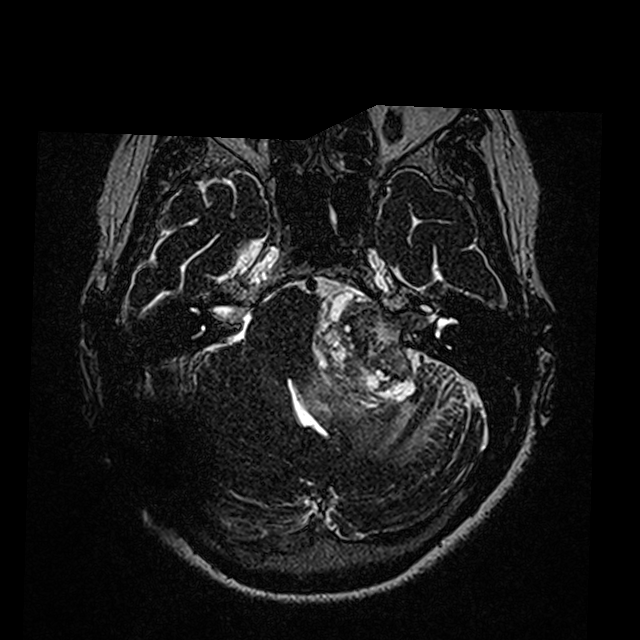
Routine MRI of the internal auditory meatuses and cerebellopontine angles, axial plane, 1.5 T, woman. The patient's left is on the viewer's right.
High-resolution T2-weighted (SPACE), slice 60 of 104 (counted upward, 0.6 mm apart).
FINDINGS:
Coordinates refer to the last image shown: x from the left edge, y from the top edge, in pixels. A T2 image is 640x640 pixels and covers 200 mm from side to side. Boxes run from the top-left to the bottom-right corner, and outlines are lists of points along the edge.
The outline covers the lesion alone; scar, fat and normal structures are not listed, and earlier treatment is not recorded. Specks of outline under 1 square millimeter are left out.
There is a left-sided vestibular schwannoma, outline (321 295), (312 330), (314 369), (333 375), (341 386), (365 400), (385 401), (395 407), (408 399), (416 382), (401 340), (424 327), (427 320), (414 313), (393 312), (377 297), (356 287). It measures 42 x 37 mm on this slice (longest diameter and the width at right angles to it).
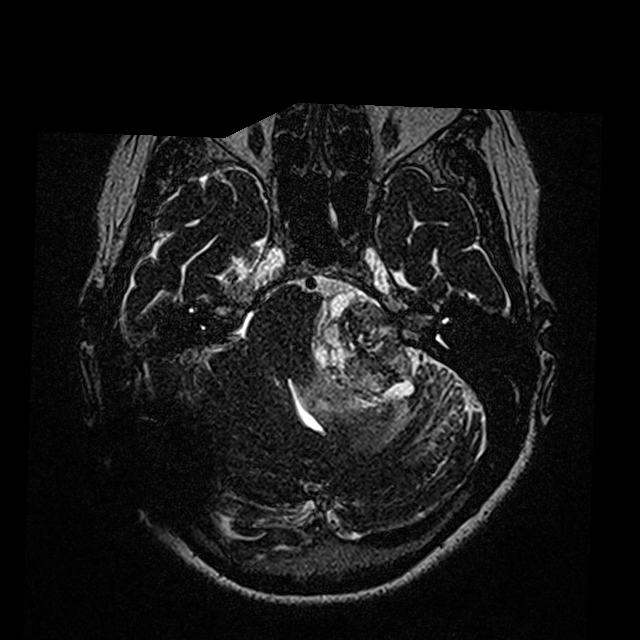
Slice 62 of 104, 1.2 mm higher.
The tumor on this image: 2 parts, outline (323 299), (310 339), (310 365), (338 392), (359 394), (385 405), (412 396), (416 382), (384 308), (351 292); outline (405 320), (406 326), (412 332), (422 332), (422 331), (426 330), (430 325), (430 321), (428 320), (428 318), (426 318), (422 315), (408 316).
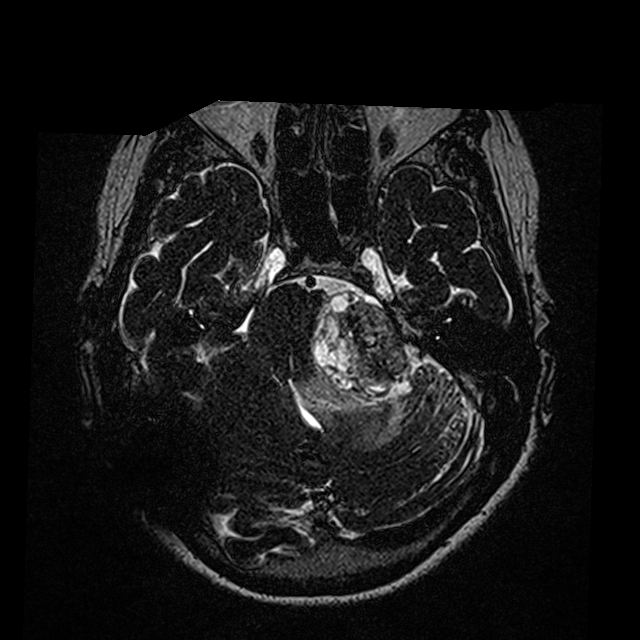
Slice 64 of 104, 1.2 mm higher.
The tumor on this image: 2 parts, outline (323 299), (314 313), (308 355), (335 388), (371 401), (413 393), (411 367), (386 311), (350 291); box {"x1": 413, "y1": 317, "x2": 425, "y2": 325}.
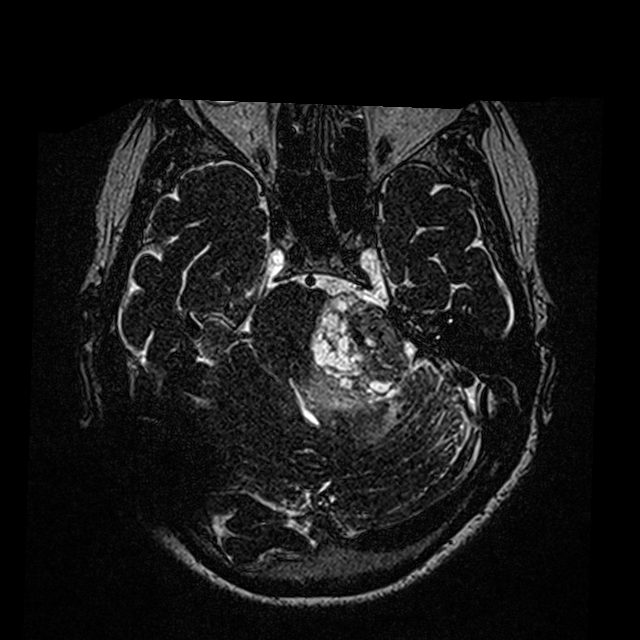
Slice 66 of 104, 1.2 mm higher.
The tumor on this image: outline (327 298), (319 309), (311 337), (310 364), (357 400), (371 403), (401 383), (410 370), (403 338), (384 309), (365 302), (354 292). It measures 36 x 30 mm on this slice (longest diameter and the width at right angles to it).
Impression:
These levels pass through the upper part of the tumor, which is 44 mm tall in all.